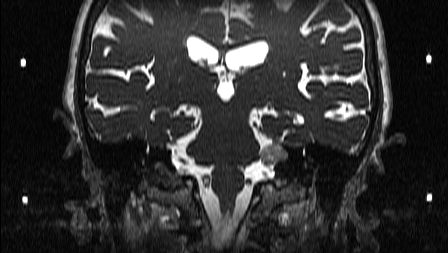
Stereotactic planning MRI (1.5 T), 84-year-old woman, reformatted in the coronal plane from axial slices. Superior is up; the patient's left is on the viewer's right.
Heavily T2-weighted 3D CISS, coronal plane.
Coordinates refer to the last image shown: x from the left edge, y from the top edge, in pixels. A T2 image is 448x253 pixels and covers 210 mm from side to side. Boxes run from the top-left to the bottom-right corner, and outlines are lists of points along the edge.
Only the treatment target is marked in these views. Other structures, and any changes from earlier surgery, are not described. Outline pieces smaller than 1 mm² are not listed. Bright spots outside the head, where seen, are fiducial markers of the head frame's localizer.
Vestibular schwannoma on the left, box [260, 144, 288, 166]. Transverse 13 mm, craniocaudal 10 mm in this plane. Its signal is lower than that of CSF on this sequence.
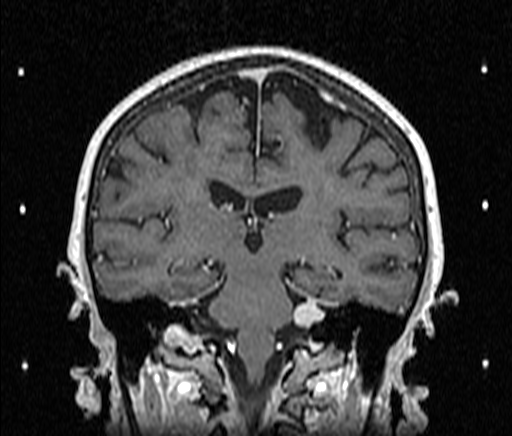
The same plane, post-gadolinium T1-weighted.
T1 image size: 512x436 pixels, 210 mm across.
Tumor: box [293, 302, 325, 328]. Transverse 13 mm, craniocaudal 11 mm in this plane. Enhancement is strong and mostly uniform.
Overall extent on T1: 15 mm transverse, 13 mm anteroposterior, 10 mm craniocaudal. Volume 0.84 cm³.